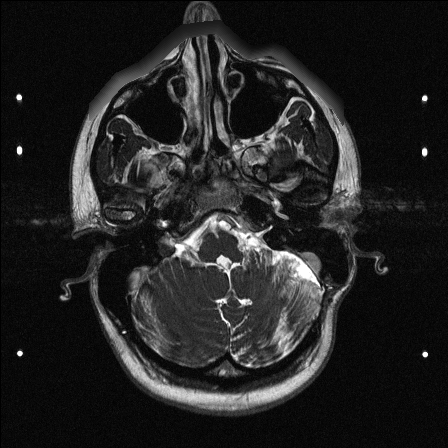
Axial MRI of the head at 1.5 T in a 27-year-old woman, acquired for Gamma Knife radiosurgery planning. The patient's right is on the left of the image.
Slice 23 of 80, heavily T2-weighted 3D CISS (1.5 mm spacing, numbered from below).
FINDINGS:
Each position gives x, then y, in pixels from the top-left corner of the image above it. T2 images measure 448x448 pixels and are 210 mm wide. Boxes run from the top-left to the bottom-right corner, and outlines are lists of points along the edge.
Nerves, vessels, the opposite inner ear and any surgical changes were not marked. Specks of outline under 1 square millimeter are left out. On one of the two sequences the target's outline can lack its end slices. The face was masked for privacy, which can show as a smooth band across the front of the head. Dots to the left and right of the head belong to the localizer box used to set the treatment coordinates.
Left acoustic neuroma (vestibular schwannoma): box {"x1": 242, "y1": 228, "x2": 249, "y2": 234}. On this slice it is 4 mm along its longest axis and 2.8 mm across.
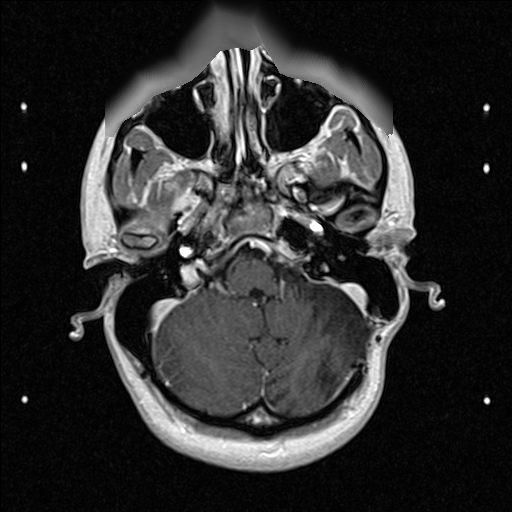
Post-gadolinium T1-weighted image at about the same level (slice 38 of 120).
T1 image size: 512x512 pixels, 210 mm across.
Schwannoma, box {"x1": 278, "y1": 256, "x2": 285, "y2": 262}. On this slice it is 2.8 mm along its longest axis and 2.6 mm across. The lesion enhances. This is the lowest slice with a tumor outline.
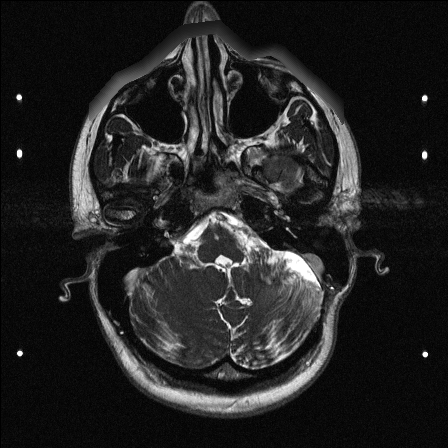
Next slice up, heavily T2-weighted 3D CISS (24 of 80).
Schwannoma, box {"x1": 239, "y1": 226, "x2": 257, "y2": 237}. On this slice it is 9.2 mm along its longest axis and 3.9 mm across.
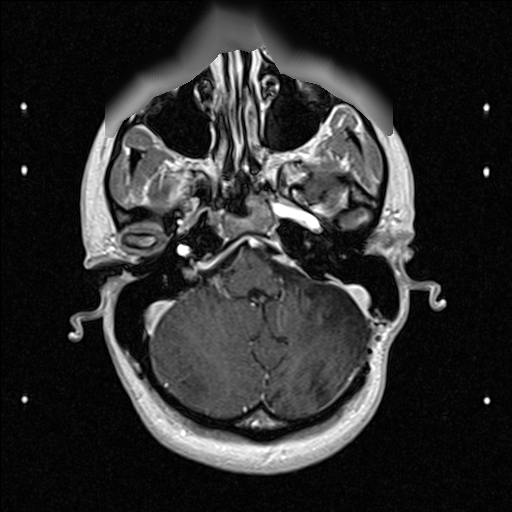
Post-gadolinium T1-weighted image at about the same level (slice 39 of 120).
Schwannoma, box {"x1": 275, "y1": 255, "x2": 296, "y2": 266}. On this slice it is 9.1 mm along its longest axis and 3.7 mm across. The lesion enhances.
Summary:
These levels pass through the lower part of the tumor, which is 22 mm tall in all.